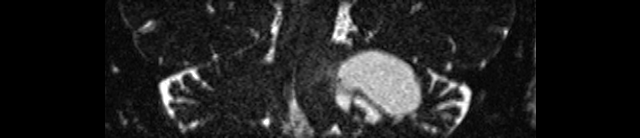
Coronal MRI of the internal auditory canals at 1.5 T in a male patient, from routine clinical care. The patient's right is on the left of the image. These are multiplanar reformats.
T2-weighted 3D SPACE, slice 69 of 100 (counted from the front, 0.4 mm apart).
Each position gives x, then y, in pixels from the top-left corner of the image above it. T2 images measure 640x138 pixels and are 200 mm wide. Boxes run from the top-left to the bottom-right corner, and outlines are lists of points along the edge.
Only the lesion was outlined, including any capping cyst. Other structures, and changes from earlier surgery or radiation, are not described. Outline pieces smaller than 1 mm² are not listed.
Left acoustic neuroma (vestibular schwannoma): outline (332,63), (327,89), (333,93), (332,102), (341,110), (347,126), (392,125), (419,113), (424,98), (422,77), (405,57), (383,48), (346,48). Longest in-plane diameter 31 mm, perpendicular width 28 mm.
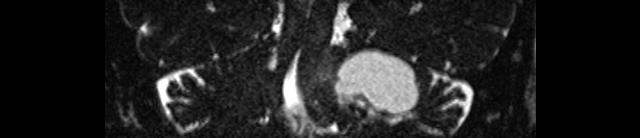
1.2 mm further back: slice 72/100.
The tumor on this image: outline (336,63), (329,89), (344,113), (354,119), (354,126), (394,123), (397,118), (409,118), (417,110), (422,96), (421,77), (404,57), (380,48), (348,48). Longest in-plane diameter 29 mm, perpendicular width 26 mm. Compared with the bright fluid it appears gray.
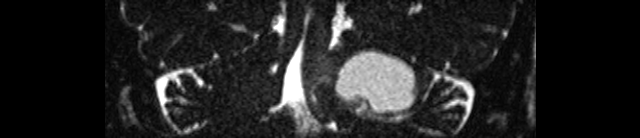
1.2 mm further back: slice 75/100.
The tumor on this image: outline (353,48), (338,63), (332,78), (337,101), (360,119), (360,126), (382,122), (384,118), (406,118), (412,113), (420,91), (420,79), (415,76), (414,69), (403,62), (402,57), (384,50). Longest in-plane diameter 28 mm, perpendicular width 25 mm.
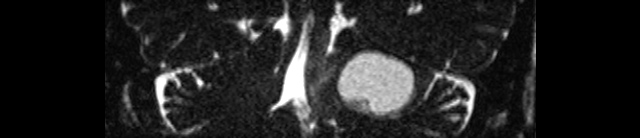
1.2 mm further back: slice 78/100.
The tumor on this image: outline (347,57), (336,70), (338,83), (334,89), (340,101), (354,113), (363,113), (365,118), (403,118), (411,101), (418,96), (418,79), (412,68), (401,62), (400,57), (381,50), (360,48). Longest in-plane diameter 27 mm, perpendicular width 22 mm.
These levels pass through the back part of a left acoustic neuroma (vestibular schwannoma) that spans 34 mm from front to back.